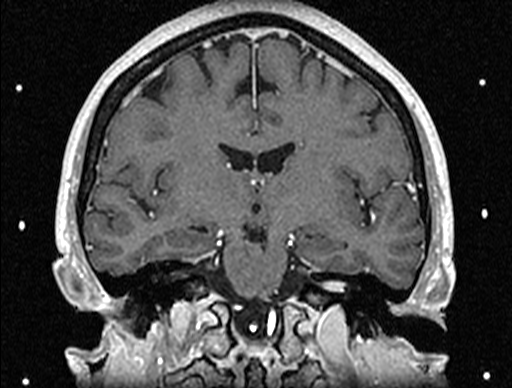
Coronal reformats of a 1.5 T MRI of the head in a 67-year-old female patient, acquired in the axial plane for Gamma Knife radiosurgery planning. The head is up and the patient's right is on the left of the image.
T1-weighted with contrast, coronal plane.
Findings:
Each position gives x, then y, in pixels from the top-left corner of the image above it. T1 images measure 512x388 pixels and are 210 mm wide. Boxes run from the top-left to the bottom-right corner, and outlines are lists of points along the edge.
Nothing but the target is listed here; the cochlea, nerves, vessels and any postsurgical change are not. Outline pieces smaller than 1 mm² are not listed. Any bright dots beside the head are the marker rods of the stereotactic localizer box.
On the patient's left side there is a vestibular schwannoma (acoustic neuroma): box [323, 280, 344, 292]. It measures 8.6 mm from side to side and 4.9 mm from top to bottom in this plane. The lesion enhances fairly homogeneously.
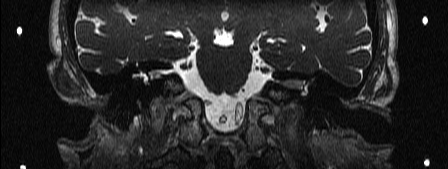
The same plane, high-resolution T2-weighted (CISS).
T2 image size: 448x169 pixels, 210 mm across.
Tumor: box [283, 78, 302, 89]. It measures 8.9 mm from side to side and 5.2 mm from top to bottom in this plane. Compared with the bright fluid it appears gray.
Summary:
From the outlines on all axial T1 slices, the tumor spans 9.2 mm from side to side, 5.4 mm from front to back and 5 mm from bottom to top; its volume is 0.09 cm³.